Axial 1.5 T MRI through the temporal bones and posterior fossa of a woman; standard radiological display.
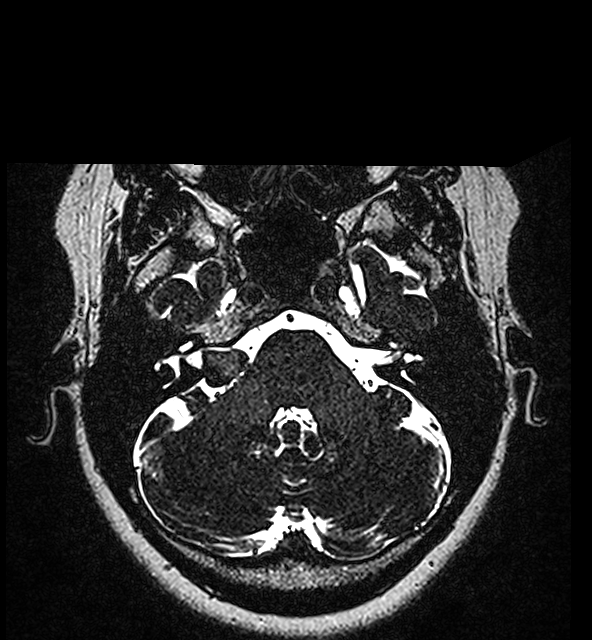
Heavily T2-weighted, slice 36 of 72 (counted upward, 0.6 mm apart).
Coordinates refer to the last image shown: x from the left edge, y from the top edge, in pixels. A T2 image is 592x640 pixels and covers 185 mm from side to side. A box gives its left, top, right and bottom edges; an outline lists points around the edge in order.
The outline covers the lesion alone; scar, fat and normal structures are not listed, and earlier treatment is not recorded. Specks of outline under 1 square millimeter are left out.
On the patient's right side there is an acoustic neuroma (vestibular schwannoma): outline [203, 349], [203, 371], [208, 386], [222, 387], [229, 384], [240, 376], [248, 365], [248, 356], [242, 350], [223, 347], [207, 347]. On this slice it is 16 mm along its longest axis and 14 mm across. Its signal is lower than that of CSF on this sequence.
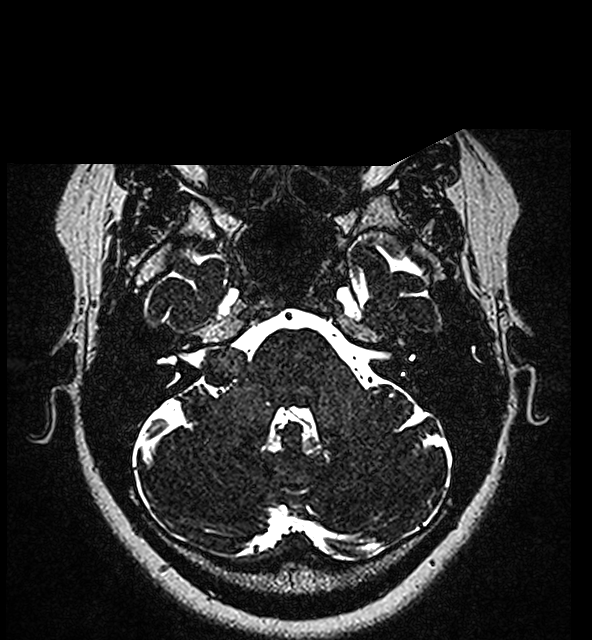
Slice 38 of 72.
Tumor: outline [206, 349], [202, 359], [202, 374], [207, 383], [214, 387], [225, 388], [231, 383], [240, 381], [246, 377], [248, 370], [246, 353], [237, 348], [224, 346], [211, 346]. On this slice it is 16 mm along its longest axis and 14 mm across.
The tumor is at its widest on slice 36: 16 x 14 mm. Over all slices it is 12 mm tall, with a volume of 1.1 cm³.